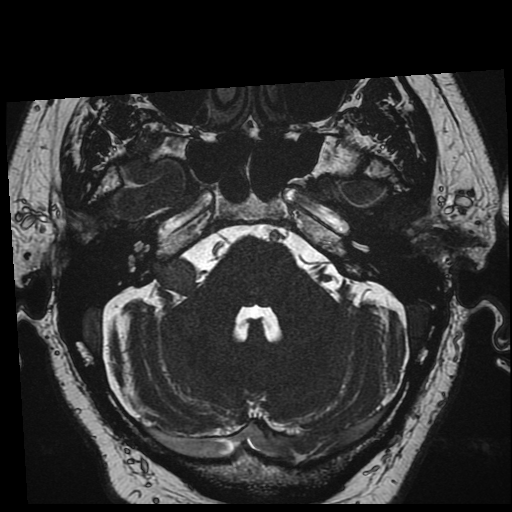
Routine MRI of the internal auditory meatuses and cerebellopontine angles, axial plane, 1.5 T, male patient. The patient's left is on the viewer's right.
Slice 23 of 64, high-resolution T2-weighted (FIESTA) (0.5 mm spacing, numbered from below).
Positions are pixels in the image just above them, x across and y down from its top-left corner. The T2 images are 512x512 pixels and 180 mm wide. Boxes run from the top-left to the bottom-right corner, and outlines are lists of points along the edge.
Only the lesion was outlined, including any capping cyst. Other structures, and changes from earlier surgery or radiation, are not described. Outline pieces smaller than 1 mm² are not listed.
Vestibular schwannoma on the right, outline [152,264], [153,275], [165,288], [170,288], [176,290], [177,292], [185,292], [195,283], [195,268], [189,261], [170,260], [164,264], [160,264], [159,262], [154,262]. Longest in-plane diameter 16 mm, perpendicular width 12 mm. Its signal is lower than that of CSF on this sequence.
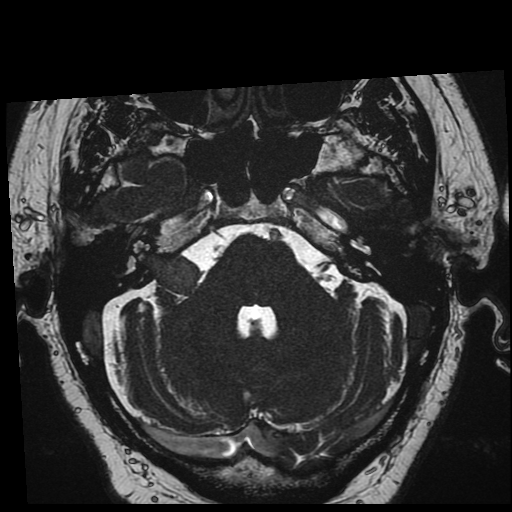
Slice 25 of 64.
The tumor on this image: outline [146,257], [145,263], [150,267], [153,277], [163,286], [180,293], [187,293], [194,289], [197,281], [198,269], [189,260], [180,256]. Longest in-plane diameter 20 mm, perpendicular width 13 mm.
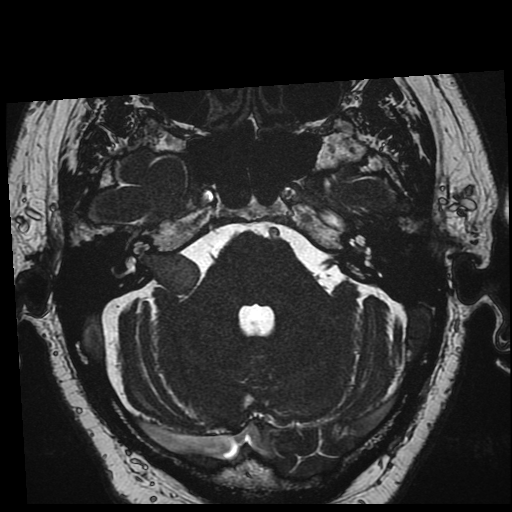
Slice 27 of 64.
The tumor on this image: outline [141,257], [142,264], [154,273], [156,279], [160,283], [170,287], [172,291], [176,293], [184,293], [192,290], [200,278], [198,265], [179,254], [171,254], [168,256], [144,254]. Longest in-plane diameter 22 mm, perpendicular width 13 mm.
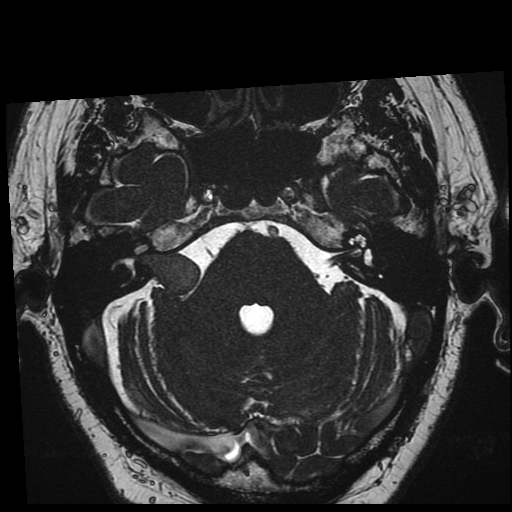
Slice 29 of 64.
The tumor on this image: outline [142,257], [142,264], [149,267], [158,276], [162,284], [175,295], [184,295], [192,291], [198,278], [196,265], [189,259], [174,253], [163,256], [147,255]. Longest in-plane diameter 21 mm, perpendicular width 13 mm. Compared with the bright fluid it appears gray.
These levels pass through the middle part of the tumor, which is 16 mm tall in all.